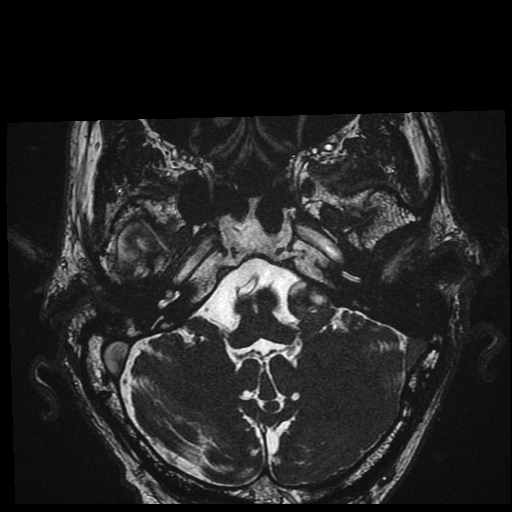
Routine MRI of the internal auditory meatuses and cerebellopontine angles, axial plane, 1.5 T, man. The patient's left is on the viewer's right.
Slice 23 of 64, FIESTA (0.5 mm spacing, numbered from below).
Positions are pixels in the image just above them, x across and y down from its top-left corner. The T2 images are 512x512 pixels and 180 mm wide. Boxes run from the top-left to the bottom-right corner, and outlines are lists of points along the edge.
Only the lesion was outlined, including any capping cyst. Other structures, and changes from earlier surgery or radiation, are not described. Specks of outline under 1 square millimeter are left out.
There is a left-sided acoustic neuroma (vestibular schwannoma), outline (293,283), (287,292), (287,304), (292,314), (301,321), (313,322), (321,319), (329,309), (329,298), (321,290), (309,285), (305,280). On this slice it is 16 mm along its longest axis and 13 mm across. Its signal is lower than that of CSF on this sequence.
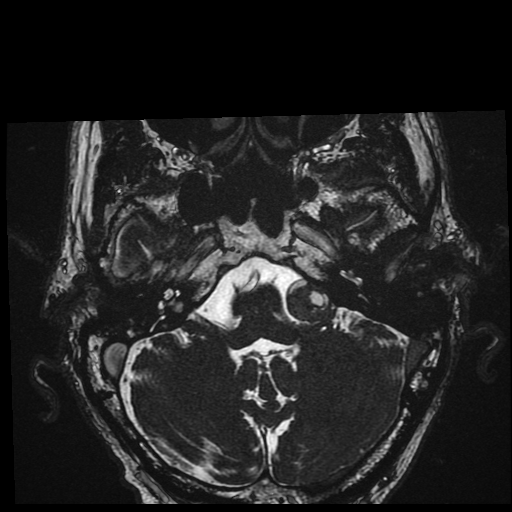
1 mm higher: slice 25/64.
Tumor: outline (294,282), (286,292), (287,308), (292,316), (302,323), (315,323), (324,318), (331,307), (331,294), (316,282), (305,280). On this slice it is 17 mm along its longest axis and 15 mm across. Its signal is lower than that of CSF on this sequence.
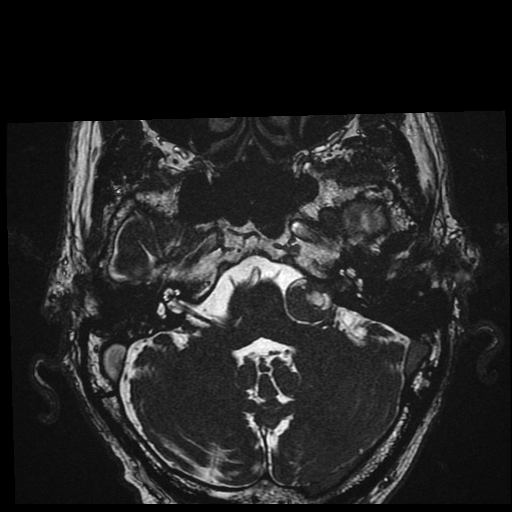
1 mm higher: slice 27/64.
Tumor: outline (284,303), (288,308), (290,317), (302,321), (320,321), (324,319), (329,311), (331,299), (338,292), (347,290), (349,286), (343,280), (321,282), (315,278), (300,278), (289,282), (286,286). On this slice it is 24 mm along its longest axis and 16 mm across. It is darker than the cerebrospinal fluid.
Largest axial size 24 x 16 mm, craniocaudal extent 17 mm, volume 3.0 cm³ (from the T2 outlines on all slices).